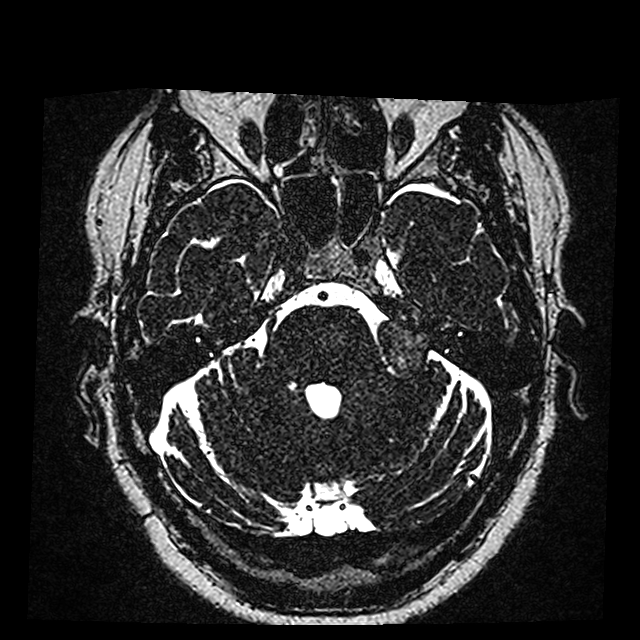
Axial 1.5 T MRI through the temporal bones and posterior fossa of a man; standard radiological display.
Heavily T2-weighted image, slice 47/72 from the bottom; slice spacing 0.6 mm.
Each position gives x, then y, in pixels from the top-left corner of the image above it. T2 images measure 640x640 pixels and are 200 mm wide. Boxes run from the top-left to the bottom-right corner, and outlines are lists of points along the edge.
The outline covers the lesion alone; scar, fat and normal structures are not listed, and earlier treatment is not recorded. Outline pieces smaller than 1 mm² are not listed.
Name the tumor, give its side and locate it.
Left vestibular schwannoma: box {"left": 378, "top": 320, "right": 428, "bottom": 379}. Longest in-plane diameter 20 mm, perpendicular width 16 mm. It is darker than the cerebrospinal fluid.
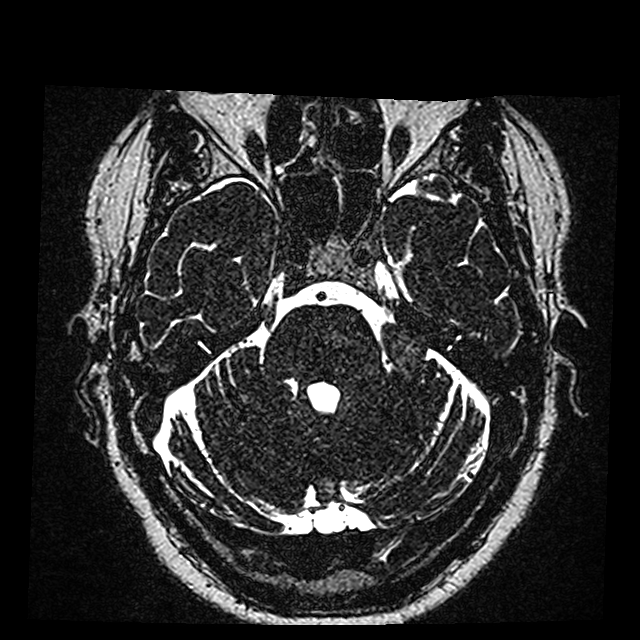
Slice 49 of 72, 1.2 mm higher.
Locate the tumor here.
The tumor on this image: box {"left": 382, "top": 323, "right": 428, "bottom": 382}. Longest in-plane diameter 20 mm, perpendicular width 14 mm.
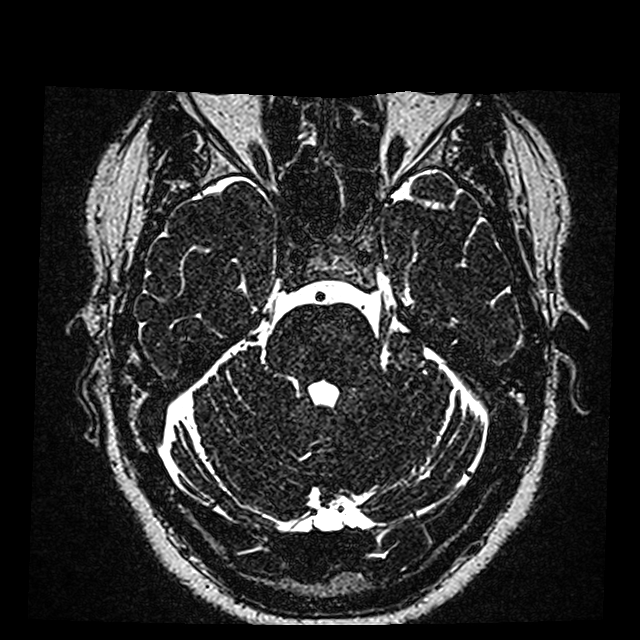
Slice 51 of 72, 1.2 mm higher.
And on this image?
The tumor on this image: box {"left": 388, "top": 330, "right": 423, "bottom": 372}. Longest in-plane diameter 14 mm, perpendicular width 11 mm.
These levels pass through the upper part of the tumor, which is 19 mm tall in all.